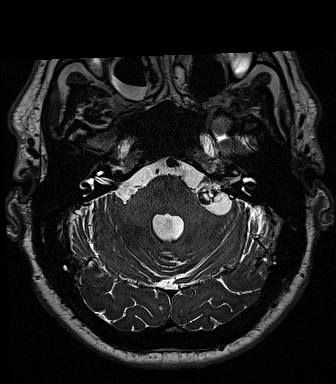
Routine clinical MRI of the inner ear region (axial, 3 T), man; right side of the patient on the left.
Heavily T2-weighted, slice 32 of 60 (counted upward, 0.5 mm apart).
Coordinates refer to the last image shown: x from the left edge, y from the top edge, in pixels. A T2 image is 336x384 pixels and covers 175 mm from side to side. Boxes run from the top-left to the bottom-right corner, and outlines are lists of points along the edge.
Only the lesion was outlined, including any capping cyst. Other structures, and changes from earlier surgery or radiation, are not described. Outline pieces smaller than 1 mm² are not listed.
Vestibular schwannoma on the left, box (x1=185 y1=172 x2=240 y2=215). On this slice it is 30 mm along its longest axis and 25 mm across.
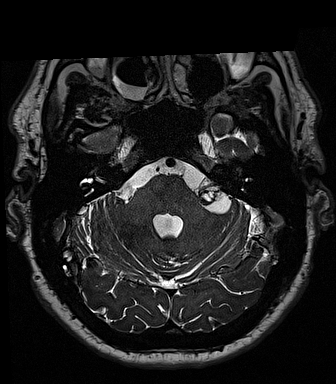
Slice 34 of 60.
Schwannoma, outline (186,170), (186,185), (189,186), (189,188), (197,196), (199,196), (201,205), (206,210), (214,213), (225,213), (229,210), (231,200), (224,191), (216,185), (210,184), (207,177), (202,176), (202,174), (196,172), (195,170). On this slice it is 30 mm along its longest axis and 14 mm across.
These levels pass through the middle part of a left vestibular schwannoma that spans 20 mm from bottom to top.